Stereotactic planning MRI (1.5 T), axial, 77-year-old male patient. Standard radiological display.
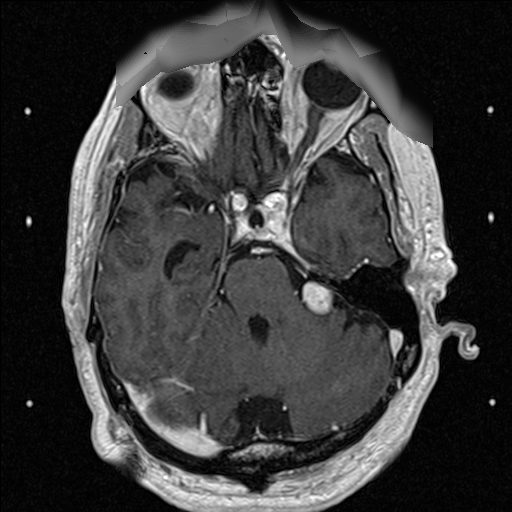
Slice 46 of 120, T1-weighted with contrast (1.5 mm spacing, numbered from below).
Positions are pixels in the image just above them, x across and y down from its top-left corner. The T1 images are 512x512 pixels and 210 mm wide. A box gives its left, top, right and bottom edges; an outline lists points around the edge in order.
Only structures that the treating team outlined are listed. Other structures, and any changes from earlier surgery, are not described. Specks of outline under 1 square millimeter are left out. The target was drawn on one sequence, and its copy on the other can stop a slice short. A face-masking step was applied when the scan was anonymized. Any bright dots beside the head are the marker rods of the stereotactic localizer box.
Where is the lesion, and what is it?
Acoustic neuroma (vestibular schwannoma) on the left, box {"left": 303, "top": 283, "right": 331, "bottom": 313}. It measures 14 x 11 mm on this slice (longest diameter and the width at right angles to it). The lesion enhances fairly homogeneously.
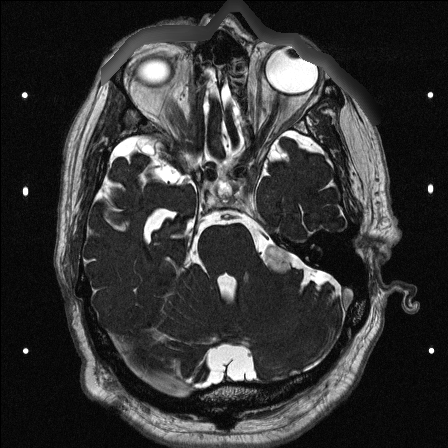
Nearly the same level, heavily T2-weighted 3D CISS, slice 44/80.
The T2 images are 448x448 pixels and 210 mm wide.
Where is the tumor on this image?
Tumor: box {"left": 266, "top": 246, "right": 290, "bottom": 272}. It measures 14 x 11 mm on this slice (longest diameter and the width at right angles to it). Its signal is lower than that of CSF on this sequence.
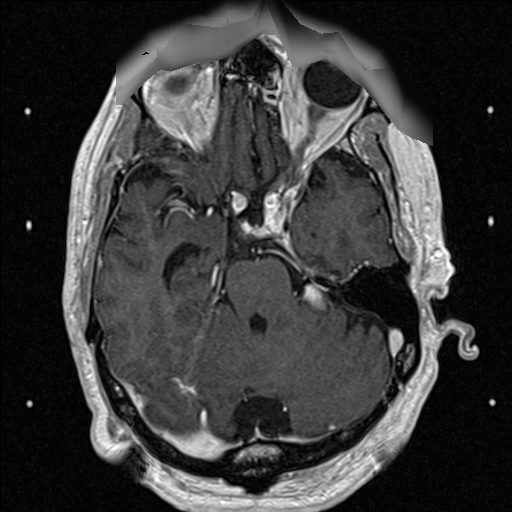
Next slice up, T1-weighted with contrast (47 of 120).
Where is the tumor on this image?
Tumor: box {"left": 305, "top": 285, "right": 322, "bottom": 304}. It measures 8.2 x 6.2 mm on this slice (longest diameter and the width at right angles to it). It enhances and is brighter than brain. This is the highest slice with a tumor outline.
These levels pass through the upper part of the tumor, which is 15 mm tall in all.